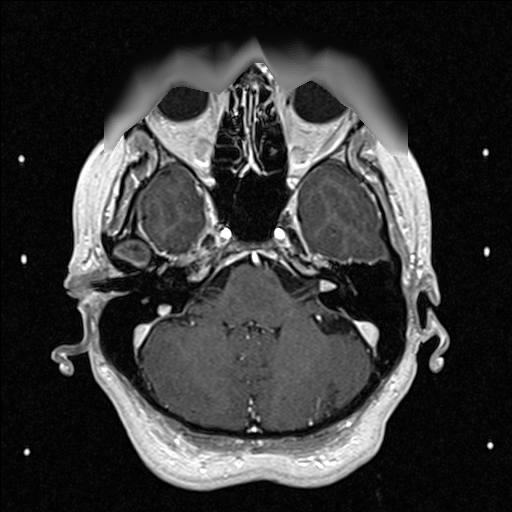
Stereotactic planning MRI (1.5 T), axial, 56-year-old woman. Standard radiological display.
Contrast-enhanced T1-weighted image, slice 37/160 from the bottom; slice spacing 1 mm.
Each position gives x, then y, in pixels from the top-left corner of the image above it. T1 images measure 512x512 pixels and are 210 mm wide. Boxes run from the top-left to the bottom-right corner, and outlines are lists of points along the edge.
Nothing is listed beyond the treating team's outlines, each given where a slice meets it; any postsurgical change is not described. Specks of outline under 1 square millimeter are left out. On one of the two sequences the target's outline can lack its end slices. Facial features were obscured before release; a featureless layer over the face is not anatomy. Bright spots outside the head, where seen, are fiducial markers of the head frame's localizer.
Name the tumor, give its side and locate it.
Left vestibular schwannoma: box left=319, top=279, right=337, bottom=292. On this slice it is 7.4 mm along its longest axis and 5.2 mm across. It enhances and is brighter than brain.
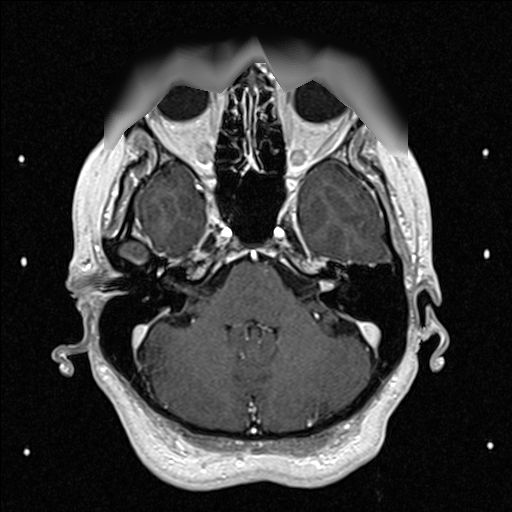
Next slice up, contrast-enhanced T1-weighted (38 of 160).
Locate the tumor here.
Schwannoma, box left=318, top=280, right=334, bottom=292. On this slice it is 6.9 mm along its longest axis and 5.7 mm across.
These levels pass through the middle part of the tumor, which is 6 mm tall in all.